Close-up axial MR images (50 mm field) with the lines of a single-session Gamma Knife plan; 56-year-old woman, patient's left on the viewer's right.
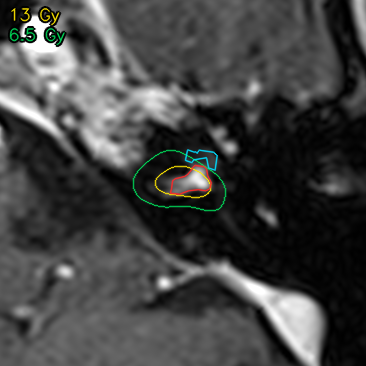
Contrast-enhanced T1-weighted, lower part of the target.
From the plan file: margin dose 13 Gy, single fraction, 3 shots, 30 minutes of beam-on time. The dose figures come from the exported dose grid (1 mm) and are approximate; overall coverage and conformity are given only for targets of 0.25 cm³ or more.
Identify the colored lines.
The red line is the outline of the target, a left vestibular schwannoma (acoustic neuroma). The yellow line is the prescription isodose, 13 Gy, and the green line is half of it, 6.5 Gy. Cyan: the left cochlea. The prescription line covers about 87% of the target on this slice. Part of the cochlea is inside the 6.5 Gy line here.
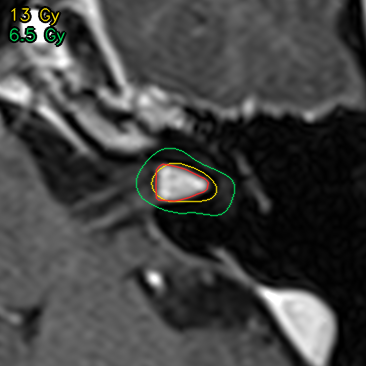
Contrast-enhanced T1-weighted, largest cross-section of the target.
The prescription line covers about 98% of the target on this slice.
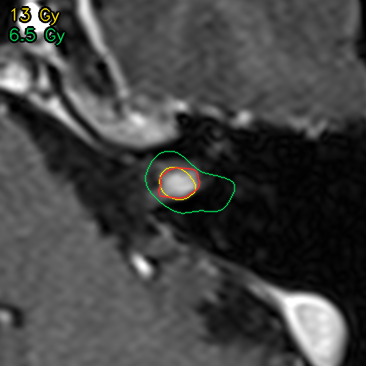
Contrast-enhanced T1-weighted, upper part of the target.
The prescription line covers about 83% of the target on this slice.
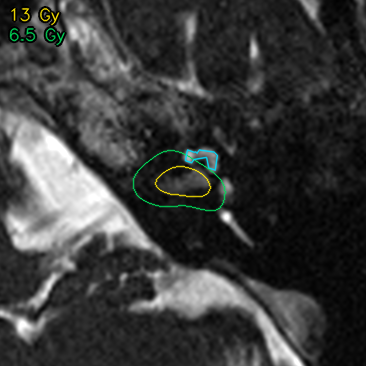
Thin-slice T2-weighted CISS, level of the cochlea.
Part of the cochlea is inside the 6.5 Gy line here.
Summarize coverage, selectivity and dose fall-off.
Target 0.11 cm³, highest grid dose ~25 Gy.
Whole-cochlea dose: mean ~3.9 Gy, maximum ~9.1 Gy.